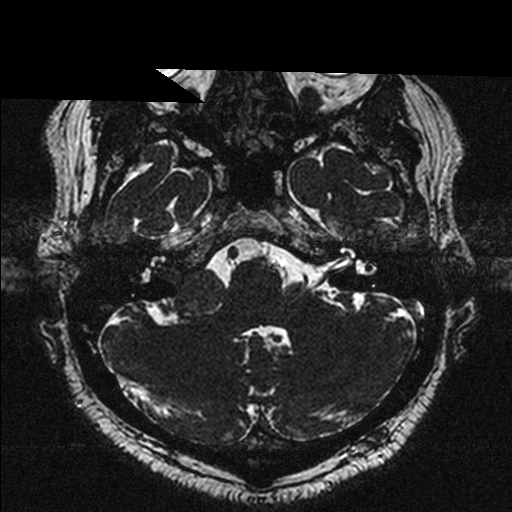
Routine MRI of the internal auditory meatuses and cerebellopontine angles, axial plane, 1.5 T, male patient. The patient's left is on the viewer's right.
Slice 20 of 40, thin-slice T2-weighted (0.8 mm spacing, numbered from below).
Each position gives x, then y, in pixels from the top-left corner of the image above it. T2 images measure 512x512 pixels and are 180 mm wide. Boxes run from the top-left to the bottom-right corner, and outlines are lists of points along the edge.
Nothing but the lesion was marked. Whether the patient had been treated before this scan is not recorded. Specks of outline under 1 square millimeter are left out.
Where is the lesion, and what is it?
Right vestibular schwannoma: outline [158, 269], [158, 278], [173, 285], [174, 302], [183, 315], [210, 315], [222, 307], [224, 284], [212, 271], [202, 269], [185, 272], [170, 266]. On this slice it is 26 mm along its longest axis and 18 mm across. Its signal is lower than that of CSF on this sequence.
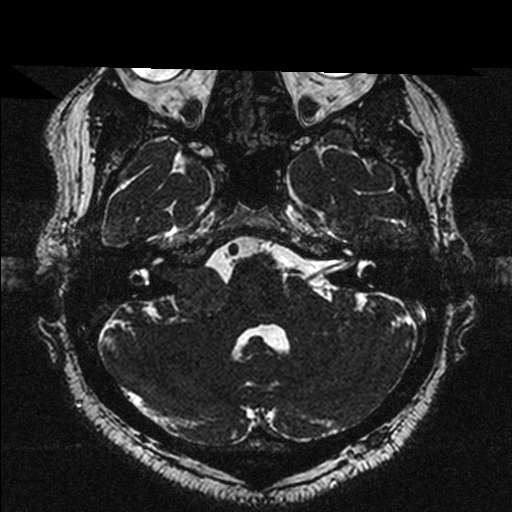
1.5 mm higher: slice 22/40.
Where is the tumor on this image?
Tumor: outline [155, 267], [154, 272], [159, 277], [174, 284], [177, 306], [182, 314], [190, 318], [204, 320], [215, 316], [222, 311], [229, 299], [228, 287], [218, 272], [211, 267], [189, 269], [169, 265]. On this slice it is 28 mm along its longest axis and 19 mm across.
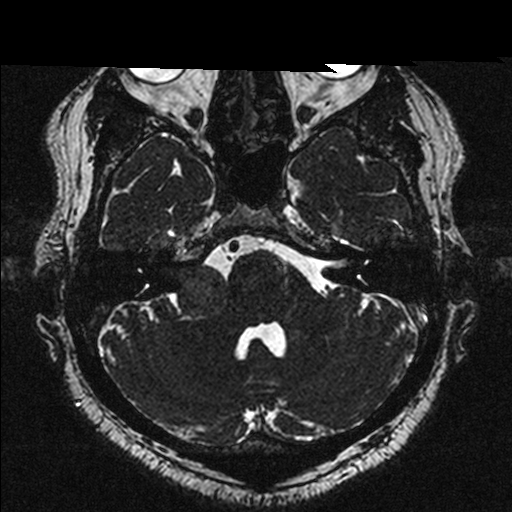
1.5 mm higher: slice 24/40.
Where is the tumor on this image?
Tumor: outline [161, 270], [162, 277], [175, 283], [178, 305], [183, 314], [194, 316], [218, 314], [229, 302], [225, 281], [220, 272], [212, 267], [197, 265], [185, 269]. On this slice it is 26 mm along its longest axis and 19 mm across.
These levels pass through the middle part of a right vestibular schwannoma that spans 20 mm from bottom to top.